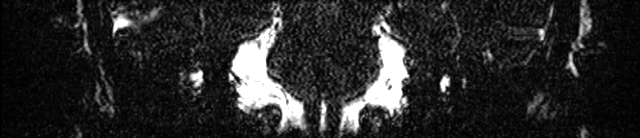
Coronal MRI of the internal auditory canals at 1.5 T in a male patient, from routine clinical care. The patient's right is on the left of the image. The slices were reformatted from a 3D acquisition.
Slice 46 of 72, T2-weighted 3D SPACE (0.4 mm spacing, numbered from anterior to posterior).
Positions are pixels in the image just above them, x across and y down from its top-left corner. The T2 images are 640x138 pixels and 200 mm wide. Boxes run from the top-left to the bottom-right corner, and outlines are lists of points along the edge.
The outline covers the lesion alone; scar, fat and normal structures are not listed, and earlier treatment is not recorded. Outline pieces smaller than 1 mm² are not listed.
On the patient's left side there is a vestibular schwannoma: box {"left": 404, "top": 59, "right": 431, "bottom": 85}. On this slice it is 10 mm along its longest axis and 10 mm across. It is darker than the cerebrospinal fluid.
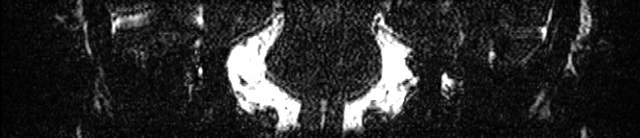
1.2 mm further back: slice 49/72.
The tumor on this image: box {"left": 406, "top": 59, "right": 431, "bottom": 76}. On this slice it is 9.3 mm along its longest axis and 7.9 mm across.
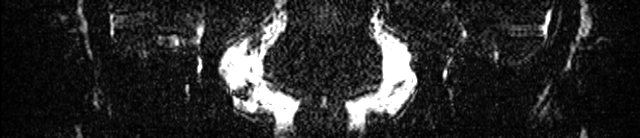
1.2 mm further back: slice 52/72.
The tumor on this image: box {"left": 411, "top": 62, "right": 428, "bottom": 72}. On this slice it is 5.8 mm along its longest axis and 3.5 mm across.
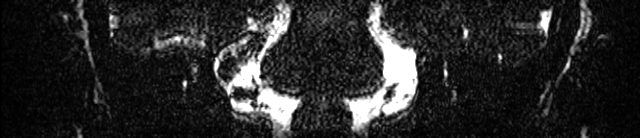
1.2 mm further back: slice 55/72.
The tumor on this image: box {"left": 417, "top": 66, "right": 424, "bottom": 72}. On this slice it is 2.8 mm along its longest axis and 2.1 mm across. This slice clips the back edge of the tumor.
These levels pass through the back part of a left vestibular schwannoma that spans 10 mm from front to back.